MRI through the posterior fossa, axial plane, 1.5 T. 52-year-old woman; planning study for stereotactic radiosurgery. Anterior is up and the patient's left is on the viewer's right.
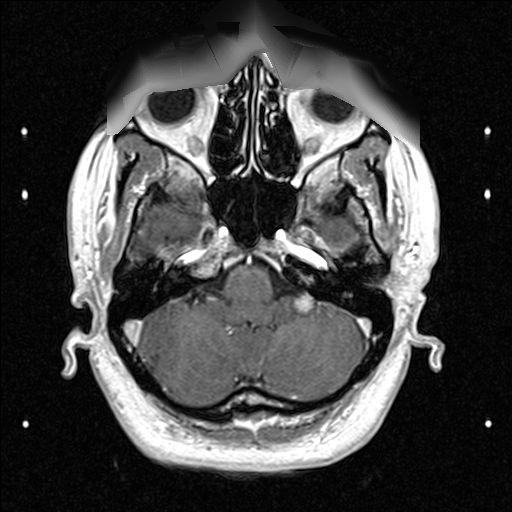
T1-weighted with contrast image, slice 34/120 from the bottom; slice spacing 1.5 mm.
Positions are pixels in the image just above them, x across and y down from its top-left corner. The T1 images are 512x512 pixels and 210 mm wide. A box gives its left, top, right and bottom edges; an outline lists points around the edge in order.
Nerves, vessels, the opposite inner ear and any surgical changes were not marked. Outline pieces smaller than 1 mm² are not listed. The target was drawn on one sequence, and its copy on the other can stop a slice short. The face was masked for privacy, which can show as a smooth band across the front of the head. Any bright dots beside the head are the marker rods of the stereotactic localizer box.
Left vestibular schwannoma: box left=294, top=295, right=313, bottom=312. Longest in-plane diameter 7.8 mm, perpendicular width 7.3 mm. It is bright after contrast. This slice clips the lower edge of the tumor.
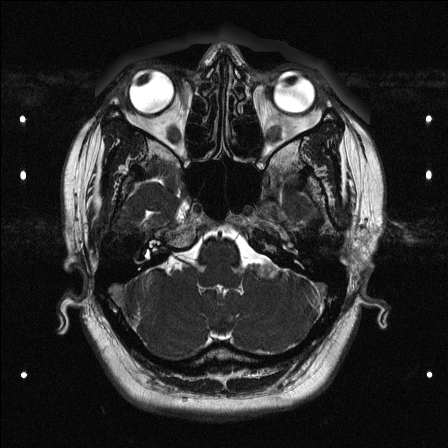
CISS image at about the same level (slice 27 of 80).
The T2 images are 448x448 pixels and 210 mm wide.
Tumor: box left=258, top=260, right=276, bottom=278. Longest in-plane diameter 8.6 mm, perpendicular width 8.4 mm. Compared with the bright fluid it appears gray.
Cochlea on the left, box left=287, top=242, right=293, bottom=248.
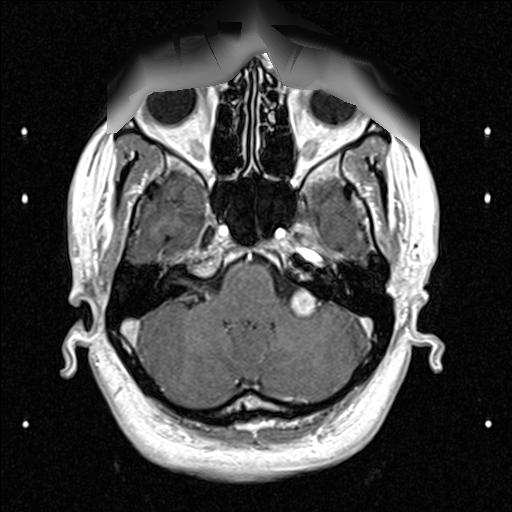
T1-weighted with contrast, one slice higher (35/120).
Tumor: box left=291, top=289, right=316, bottom=317. Longest in-plane diameter 12 mm, perpendicular width 11 mm. The lesion enhances fairly homogeneously.
Cochlea on the left, box left=322, top=272, right=334, bottom=280.
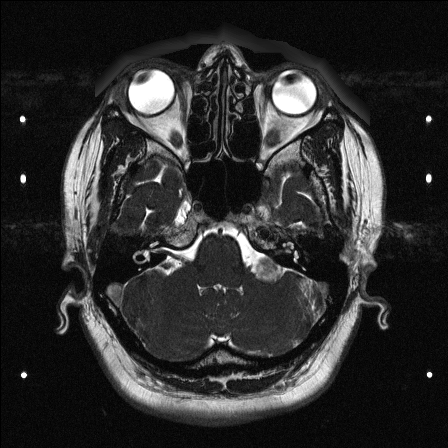
CISS image at about the same level (slice 28 of 80).
Tumor: box left=255, top=255, right=278, bottom=282. Longest in-plane diameter 12 mm, perpendicular width 11 mm.
Cochlea on the left, box left=282, top=242, right=294, bottom=249.
These levels pass through the lower part of a left vestibular schwannoma that spans 20 mm from bottom to top.
At their closest over all slices, the outlines of the tumor and the cochlea are 4.5 mm apart.